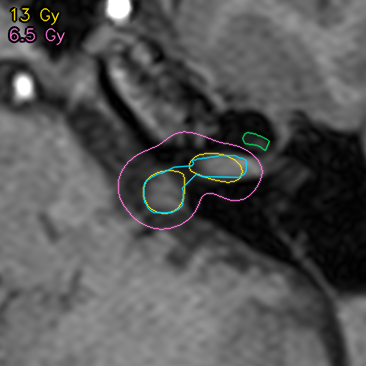
Close-up axial MR images (50 mm field) with the lines of a single-session Gamma Knife plan; 41-year-old woman, patient's left on the viewer's right.
Lower level, T1-weighted.
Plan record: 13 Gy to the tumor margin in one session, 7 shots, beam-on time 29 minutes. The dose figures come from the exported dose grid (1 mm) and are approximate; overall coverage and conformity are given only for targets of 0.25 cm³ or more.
The cyan line is the outline of the target, a left vestibular schwannoma. The yellow line is the prescription isodose, 13 Gy, and the pink line is half of it, 6.5 Gy. Green: the left cochlea. The prescription line covers about 87% of the target on this slice. The cochlea lies outside the 6.5 Gy line on this slice.
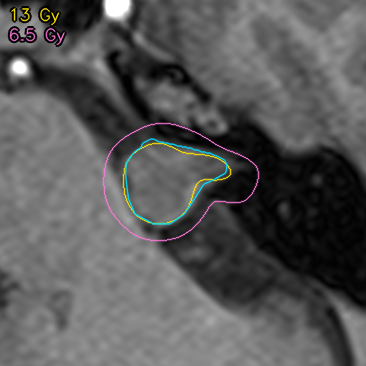
Level of the largest cross-section, T1-weighted.
The prescription line covers about 94% of the target on this slice.
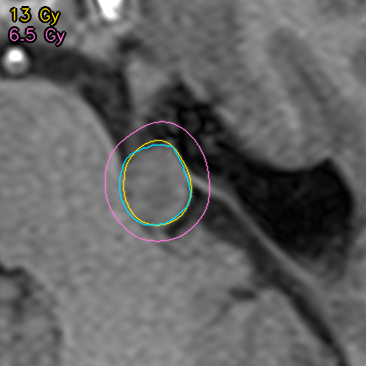
Upper level, T1-weighted.
The prescription line covers about 96% of the target on this slice.
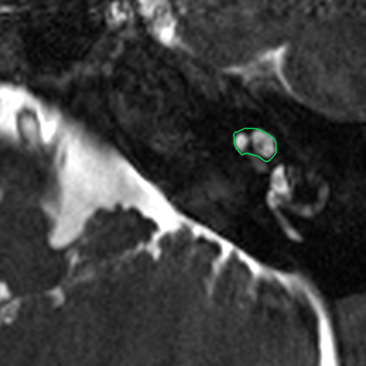
Cochlear level, heavily T2-weighted 3D CISS.
The cochlea lies outside the 6.5 Gy line on this slice.
The target volume is 0.71 cm³ and the prescription isodose volume is 0.73 cm³. Coverage is about 94% and selectivity about 0.92, for a Paddick conformity index of about 0.86. The gradient index is about 2.8. The maximum dose is about 25 Gy, so the prescription falls on the 52% isodose.
Over all its slices, the cochlea receives a mean dose of about 2.4 Gy and a maximum of about 5.5 Gy.